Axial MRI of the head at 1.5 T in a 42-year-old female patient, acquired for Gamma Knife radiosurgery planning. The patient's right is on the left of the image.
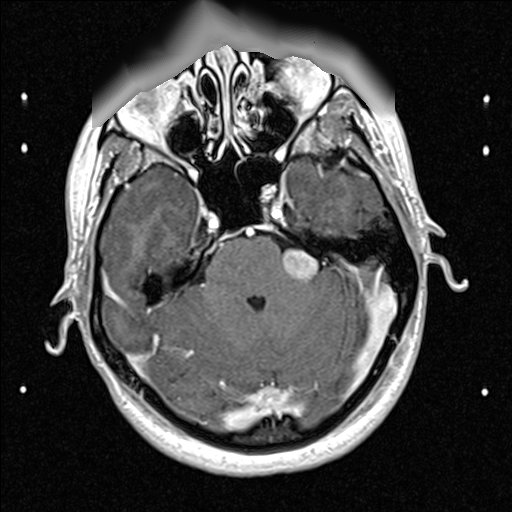
Contrast-enhanced T1-weighted image, slice 41/120 from the bottom; slice spacing 1.5 mm.
FINDINGS:
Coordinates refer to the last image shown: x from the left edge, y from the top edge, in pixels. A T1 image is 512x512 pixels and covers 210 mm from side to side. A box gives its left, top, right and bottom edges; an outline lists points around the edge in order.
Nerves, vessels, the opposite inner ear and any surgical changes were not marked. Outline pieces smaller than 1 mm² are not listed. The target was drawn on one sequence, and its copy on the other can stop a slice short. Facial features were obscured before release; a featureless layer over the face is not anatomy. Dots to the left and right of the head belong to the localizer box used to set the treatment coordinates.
Left acoustic neuroma (vestibular schwannoma): box left=283, top=250, right=318, bottom=280. It measures 16 x 12 mm on this slice (longest diameter and the width at right angles to it). Enhancement is strong and mostly uniform.
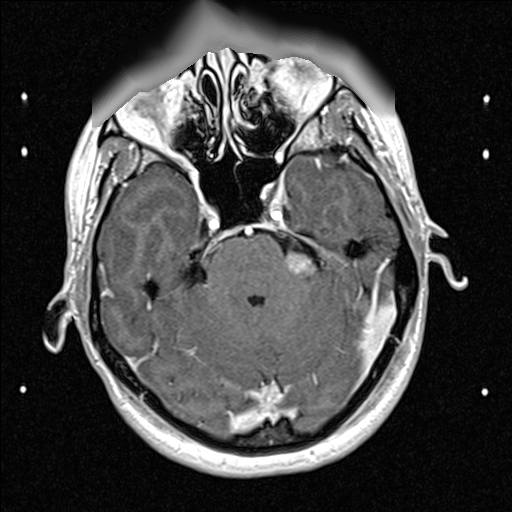
Contrast-enhanced T1-weighted, one slice higher (42/120).
Tumor: box left=285, top=253, right=315, bottom=275. It measures 13 x 8.4 mm on this slice (longest diameter and the width at right angles to it). The lesion enhances. This slice clips the upper edge of the tumor.
Impression:
These levels pass through the upper part of a left acoustic neuroma (vestibular schwannoma) that spans 15 mm from bottom to top.